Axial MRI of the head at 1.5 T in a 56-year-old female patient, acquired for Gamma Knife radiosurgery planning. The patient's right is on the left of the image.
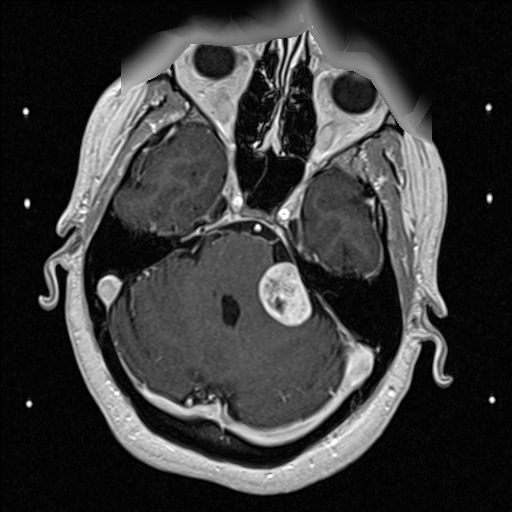
Post-gadolinium T1-weighted image, slice 40/120 from the bottom; slice spacing 1.5 mm.
FINDINGS:
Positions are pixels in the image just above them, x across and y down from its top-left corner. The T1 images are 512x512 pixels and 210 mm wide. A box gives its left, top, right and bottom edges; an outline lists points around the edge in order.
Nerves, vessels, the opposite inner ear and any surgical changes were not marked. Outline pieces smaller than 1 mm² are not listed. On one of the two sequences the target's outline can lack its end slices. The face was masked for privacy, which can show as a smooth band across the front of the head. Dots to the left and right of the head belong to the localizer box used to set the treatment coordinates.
On the patient's left side there is a vestibular schwannoma: outline (x=296, y=326), (x=286, y=325), (x=272, y=317), (x=260, y=298), (x=261, y=279), (x=270, y=267), (x=277, y=264), (x=291, y=264), (x=296, y=266), (x=311, y=303), (x=310, y=316). On this slice it is 27 mm along its longest axis and 19 mm across. It enhances and is brighter than brain.
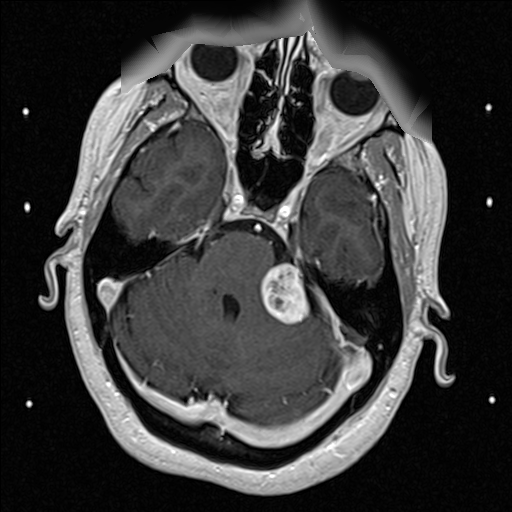
Post-gadolinium T1-weighted, one slice higher (41/120).
The tumor on this image: outline (x=283, y=264), (x=291, y=264), (x=300, y=270), (x=309, y=306), (x=308, y=316), (x=301, y=322), (x=293, y=324), (x=285, y=323), (x=269, y=313), (x=261, y=295), (x=262, y=281), (x=268, y=271). On this slice it is 25 mm along its longest axis and 20 mm across.
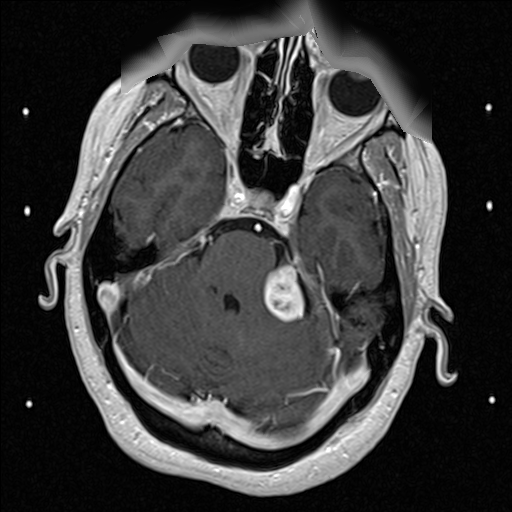
Post-gadolinium T1-weighted, one slice higher (42/120).
The tumor on this image: outline (x=283, y=268), (x=292, y=269), (x=298, y=276), (x=297, y=283), (x=304, y=301), (x=302, y=318), (x=289, y=322), (x=283, y=321), (x=274, y=315), (x=264, y=302), (x=268, y=281), (x=272, y=274). On this slice it is 22 mm along its longest axis and 16 mm across. The lesion enhances.
Impression:
These levels pass through the upper part of a left vestibular schwannoma that spans 24 mm from bottom to top.